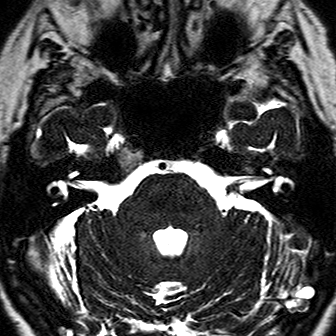
Axial 1.5 T MRI through the temporal bones and posterior fossa of a woman; standard radiological display.
Heavily T2-weighted, slice 22 of 40 (counted upward, 0.7 mm apart).
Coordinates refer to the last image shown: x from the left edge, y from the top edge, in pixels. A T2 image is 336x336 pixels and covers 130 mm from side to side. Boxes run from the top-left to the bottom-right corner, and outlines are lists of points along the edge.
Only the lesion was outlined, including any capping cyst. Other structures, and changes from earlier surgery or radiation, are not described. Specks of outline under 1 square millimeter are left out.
Left vestibular schwannoma (acoustic neuroma): box {"left": 227, "top": 184, "right": 239, "bottom": 197}. Longest in-plane diameter 6 mm, perpendicular width 4.7 mm.
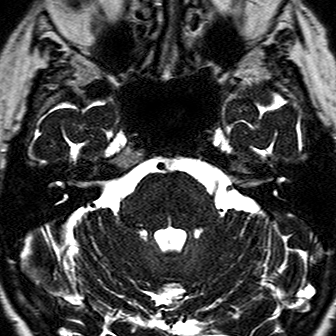
Slice 24 of 40, 1.4 mm higher.
Schwannoma, box {"left": 227, "top": 185, "right": 233, "bottom": 191}. Longest in-plane diameter 3.2 mm, perpendicular width 2.7 mm.
These levels pass through the upper part of the tumor, which is 9.1 mm tall in all.